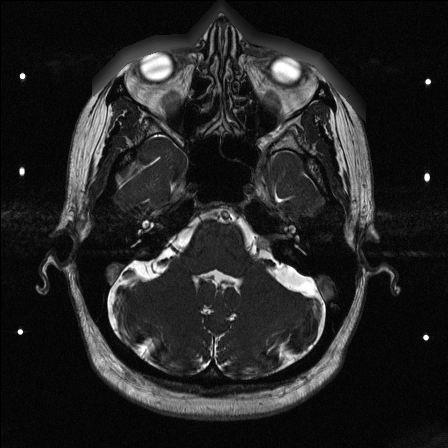
Stereotactic planning MRI (1.5 T), axial, 54-year-old woman. Standard radiological display.
High-resolution T2-weighted (CISS) image, slice 35/80 from the bottom; slice spacing 1.5 mm.
Findings:
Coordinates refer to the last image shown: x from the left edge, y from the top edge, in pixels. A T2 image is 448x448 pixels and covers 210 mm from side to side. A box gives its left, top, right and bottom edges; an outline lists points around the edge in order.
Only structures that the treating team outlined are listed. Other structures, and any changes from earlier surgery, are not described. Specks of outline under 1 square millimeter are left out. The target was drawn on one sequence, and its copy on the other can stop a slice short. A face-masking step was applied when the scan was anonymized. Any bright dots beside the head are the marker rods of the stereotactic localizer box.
There is a left-sided vestibular schwannoma, outline (279,238), (279,239), (272,244), (269,249), (264,250), (258,249), (255,244), (256,238), (259,235), (272,235). It measures 12 x 7.5 mm on this slice (longest diameter and the width at right angles to it). Its signal is lower than that of CSF on this sequence.
Cochlea on the left, box (x1=284 y1=225 x2=296 y2=234).
Summary:
This level passes through the lower part of a left vestibular schwannoma that spans 10 mm from bottom to top.
The shortest distance from the tumor to the cochlea, over all slices, is 2.1 mm.